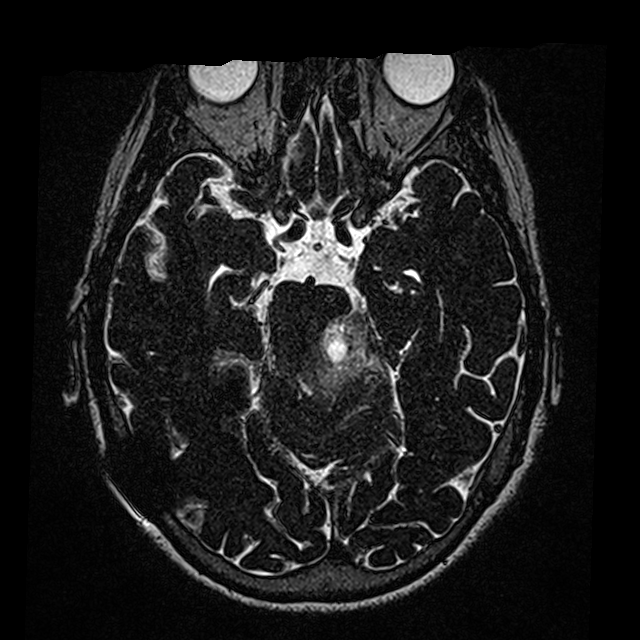
Routine clinical MRI of the inner ear region (axial, 1.5 T), female patient; right side of the patient on the left.
Slice 82 of 104, heavily T2-weighted (0.6 mm spacing, numbered from below).
Findings:
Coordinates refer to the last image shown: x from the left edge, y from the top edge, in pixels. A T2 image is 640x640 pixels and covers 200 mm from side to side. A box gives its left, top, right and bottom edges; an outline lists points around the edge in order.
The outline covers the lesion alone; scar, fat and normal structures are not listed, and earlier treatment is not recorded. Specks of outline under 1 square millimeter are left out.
Left vestibular schwannoma: outline [348,310], [338,313], [328,322], [322,332], [321,345], [327,361], [332,366], [353,373], [368,367], [381,349], [371,326], [371,320], [359,312]. Longest in-plane diameter 20 mm, perpendicular width 19 mm.
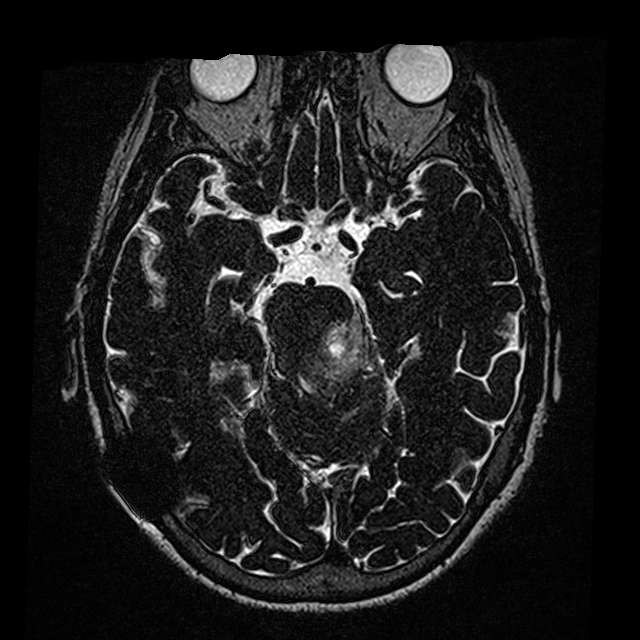
1.2 mm higher: slice 84/104.
Schwannoma, outline [359,313], [350,322], [344,325], [331,324], [326,330], [323,342], [328,347], [332,361], [341,368], [355,364], [366,350], [367,334], [364,328], [364,321]. Longest in-plane diameter 18 mm, perpendicular width 14 mm.
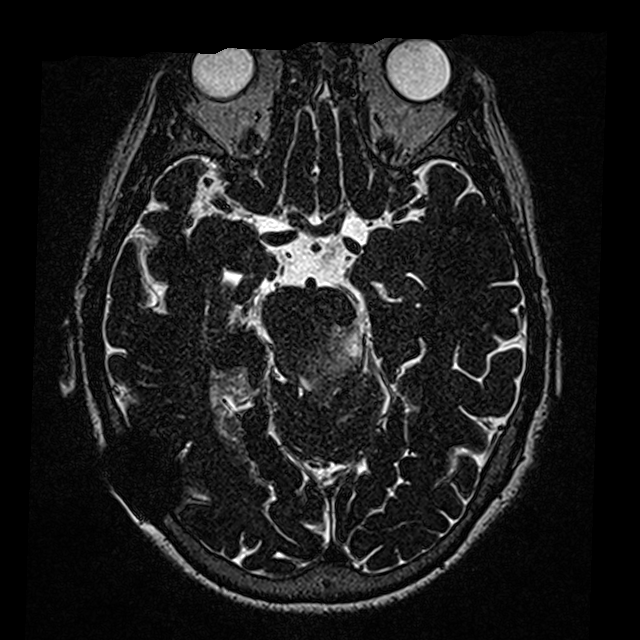
1.2 mm higher: slice 86/104.
Schwannoma, outline [356,325], [350,326], [349,332], [340,339], [338,346], [337,346], [337,351], [349,360], [357,359], [362,355], [360,329]. Longest in-plane diameter 11 mm, perpendicular width 8.2 mm.
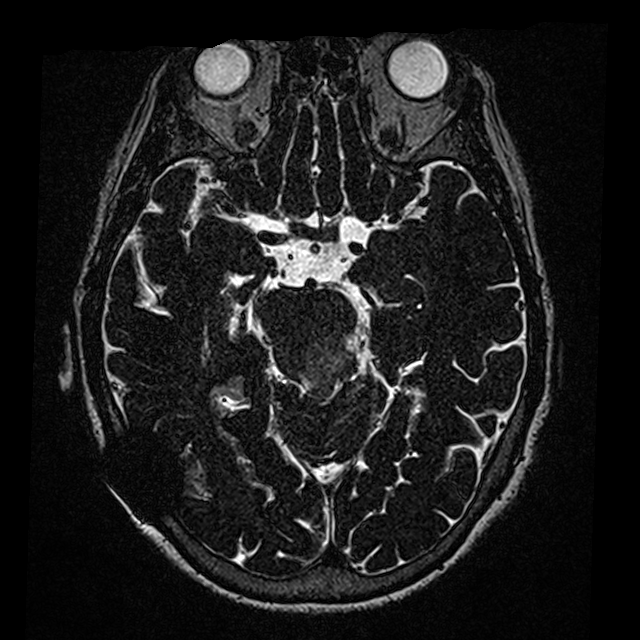
1.2 mm higher: slice 88/104.
Schwannoma, box {"left": 345, "top": 334, "right": 361, "bottom": 352}. Longest in-plane diameter 6.9 mm, perpendicular width 5.4 mm. The tumor's outline ends on this slice.
Impression:
These levels pass through the upper part of the tumor, which is 44 mm tall in all.